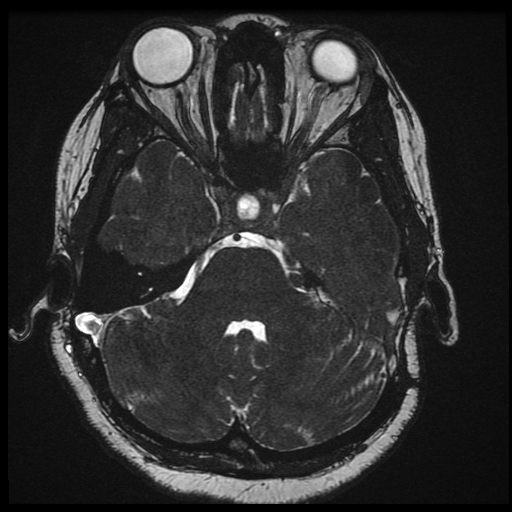
Routine clinical MRI of the inner ear region (axial, 1.5 T), woman; right side of the patient on the left.
Slice 48 of 64, heavily T2-weighted 3D FIESTA (0.5 mm spacing, numbered from below).
FINDINGS:
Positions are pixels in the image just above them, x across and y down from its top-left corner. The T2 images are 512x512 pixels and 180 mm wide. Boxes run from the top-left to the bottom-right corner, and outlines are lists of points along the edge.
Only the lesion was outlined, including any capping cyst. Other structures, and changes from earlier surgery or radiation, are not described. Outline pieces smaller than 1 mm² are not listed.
There is a left-sided acoustic neuroma (vestibular schwannoma), box (x1=288 y1=272 x2=304 y2=288). Longest in-plane diameter 7.2 mm, perpendicular width 4.9 mm.
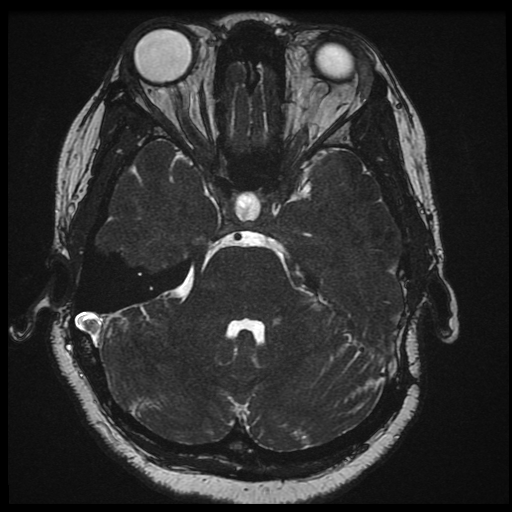
1 mm higher: slice 50/64.
Tumor: box (x1=298 y1=277 x2=301 y2=286). Longest in-plane diameter 3.3 mm, perpendicular width 1.5 mm. This is the highest slice with a tumor outline.
IMPRESSION:
These levels pass through the upper part of the tumor, which is 15 mm tall in all.